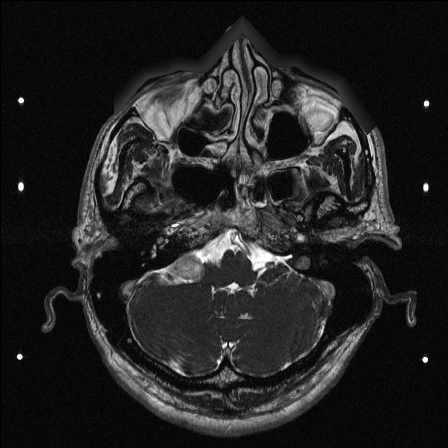
MRI through the posterior fossa, axial plane, 1.5 T. 54-year-old male patient; planning study for stereotactic radiosurgery. Anterior is up and the patient's left is on the viewer's right.
Heavily T2-weighted 3D CISS image, slice 24/80 from the bottom; slice spacing 1.5 mm.
FINDINGS:
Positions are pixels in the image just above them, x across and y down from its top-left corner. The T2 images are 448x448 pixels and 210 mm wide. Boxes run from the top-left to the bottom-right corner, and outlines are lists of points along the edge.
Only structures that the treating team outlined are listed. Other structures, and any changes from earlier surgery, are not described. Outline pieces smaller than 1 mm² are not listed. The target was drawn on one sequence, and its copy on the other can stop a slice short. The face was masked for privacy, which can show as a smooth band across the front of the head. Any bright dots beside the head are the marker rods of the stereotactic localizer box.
Right vestibular schwannoma: outline (x=203, y=266), (x=203, y=273), (x=201, y=275), (x=197, y=279), (x=194, y=280), (x=175, y=276), (x=171, y=271), (x=177, y=262), (x=185, y=256), (x=190, y=256), (x=199, y=259). Longest in-plane diameter 15 mm, perpendicular width 11 mm. Its signal is lower than that of CSF on this sequence.
The right cochlea: box x1=158, y1=238, x2=163, y2=244.
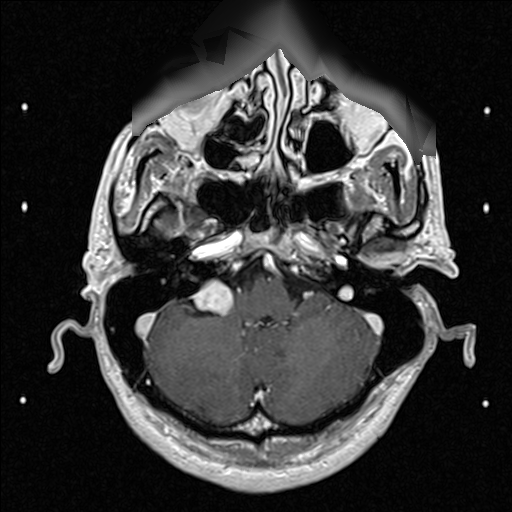
Post-gadolinium T1-weighted image at about the same level (slice 43 of 120).
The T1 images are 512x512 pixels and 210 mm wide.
Schwannoma, outline (x=233, y=294), (x=233, y=306), (x=228, y=314), (x=223, y=314), (x=199, y=309), (x=194, y=300), (x=201, y=291), (x=214, y=283), (x=228, y=287). Longest in-plane diameter 16 mm, perpendicular width 13 mm. It enhances strongly and fairly evenly.
The right cochlea: box x1=180, y1=264, x2=187, y2=271.
IMPRESSION:
This level passes through the lower part of a right vestibular schwannoma that spans 20 mm from bottom to top.
At their closest over all slices, the outlines of the tumor and the cochlea are 2.3 mm apart.